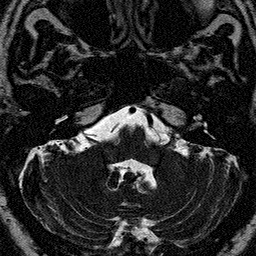
Axial 1 T MRI through the temporal bones and posterior fossa of a male patient; standard radiological display.
Slice 9 of 30, thin-slice T2-weighted (0.7 mm spacing, numbered from below).
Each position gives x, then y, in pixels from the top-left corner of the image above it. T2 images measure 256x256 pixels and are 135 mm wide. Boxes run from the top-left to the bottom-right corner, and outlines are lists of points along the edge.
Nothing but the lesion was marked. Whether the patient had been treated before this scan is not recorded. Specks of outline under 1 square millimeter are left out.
Left vestibular schwannoma: box x1=171, y1=126, x2=190, y2=141. Longest in-plane diameter 12 mm, perpendicular width 6.4 mm. Compared with the bright fluid it appears gray.
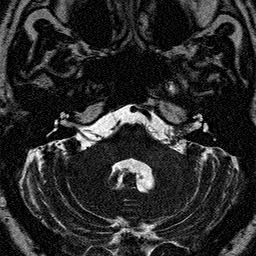
Slice 11 of 30, 1.4 mm higher.
The tumor on this image: box x1=164, y1=122, x2=194, y2=145. Longest in-plane diameter 17 mm, perpendicular width 11 mm.
These levels pass through the lower part of the tumor, which is 8.4 mm tall in all.